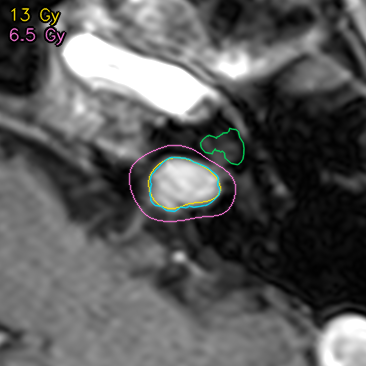
Close-up axial MR images (50 mm field) with the lines of a single-session Gamma Knife plan; 57-year-old woman, patient's left on the viewer's right.
Contrast-enhanced T1-weighted, lower part of the target.
Findings:
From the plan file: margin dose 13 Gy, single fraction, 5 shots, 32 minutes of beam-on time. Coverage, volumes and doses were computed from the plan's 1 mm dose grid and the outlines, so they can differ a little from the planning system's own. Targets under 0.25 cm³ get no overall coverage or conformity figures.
The cyan line is the outline of the target, a left acoustic neuroma (vestibular schwannoma). The yellow line is the prescription isodose, 13 Gy, and the pink line is half of it, 6.5 Gy. Green: the left cochlea. On this slice about 95% of the target is inside the prescription isodose. On this slice the 6.5 Gy line does not reach the cochlea.
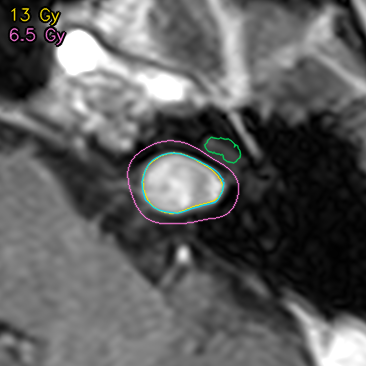
Contrast-enhanced T1-weighted, largest cross-section of the target.
On this slice about 98% of the target is inside the prescription isodose. On this slice the 6.5 Gy line does not reach the cochlea.
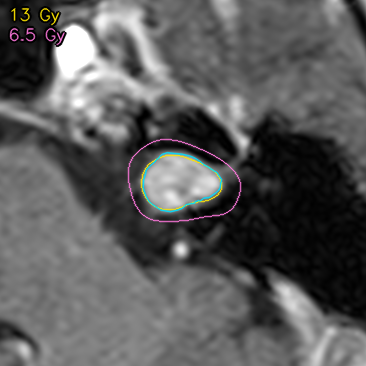
Contrast-enhanced T1-weighted, upper part of the target.
On this slice about 96% of the target is inside the prescription isodose.
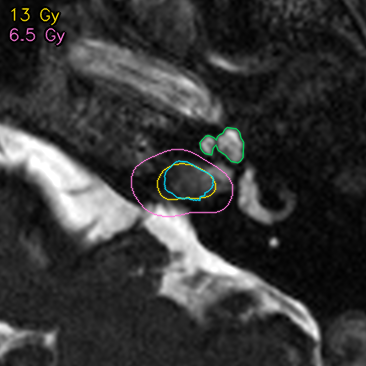
Thin-slice T2-weighted CISS, level of the cochlea.
Here practically all of the target lies within the prescription isodose. On this slice the 6.5 Gy line does not reach the cochlea.
Summary:
The target volume is 0.33 cm³ and the prescription isodose volume is 0.32 cm³. Coverage is about 91% and selectivity about 0.95, for a Paddick conformity index of about 0.86. The gradient index is about 2.9. The maximum dose is about 28 Gy, so the prescription falls on the 46% isodose.
Over all its slices, the cochlea receives a mean dose of about 2.7 Gy and a maximum of about 5.3 Gy.